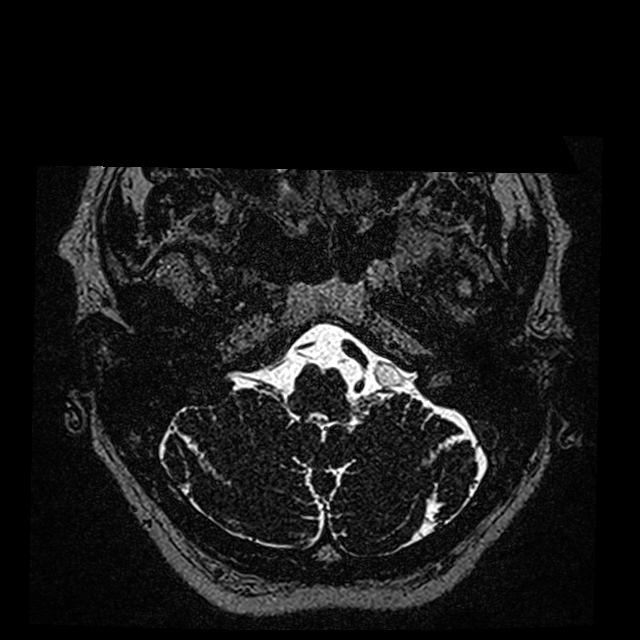
Routine MRI of the internal auditory meatuses and cerebellopontine angles, axial plane, 1.5 T, man. The patient's left is on the viewer's right. The plane is angled, so extents across slices are measured along the stack.
Heavily T2-weighted image, slice 24/72 from the bottom; slice spacing 0.6 mm.
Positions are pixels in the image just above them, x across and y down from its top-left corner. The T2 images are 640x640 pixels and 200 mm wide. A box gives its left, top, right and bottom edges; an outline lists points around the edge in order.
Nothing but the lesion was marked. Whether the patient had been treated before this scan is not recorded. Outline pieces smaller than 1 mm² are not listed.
On the patient's left side there is a vestibular schwannoma: outline (376,363), (375,377), (376,381), (380,383), (381,386), (400,387), (403,385), (403,377), (401,373), (395,366), (392,365), (392,363), (389,362). On this slice it is 11 mm along its longest axis and 7.7 mm across.
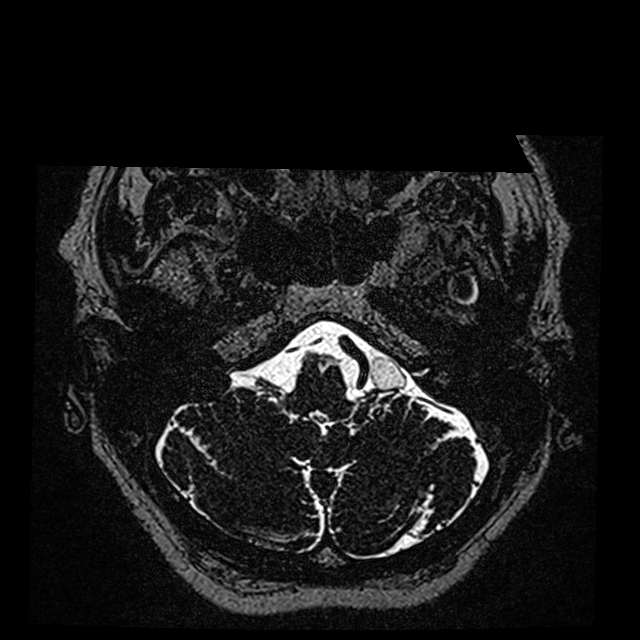
1.2 mm higher: slice 26/72.
The tumor on this image: outline (372,360), (371,383), (373,384), (375,390), (395,390), (405,387), (405,376), (403,375), (401,369), (396,366), (394,362), (387,359). On this slice it is 13 mm along its longest axis and 10 mm across.
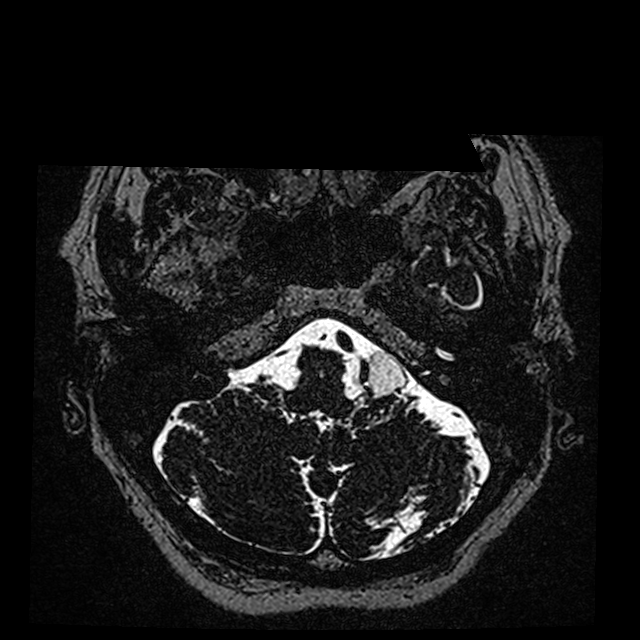
1.2 mm higher: slice 28/72.
The tumor on this image: outline (376,352), (370,358), (368,382), (373,391), (373,395), (376,398), (383,398), (402,389), (406,383), (407,376), (404,368), (396,357). On this slice it is 14 mm along its longest axis and 12 mm across.
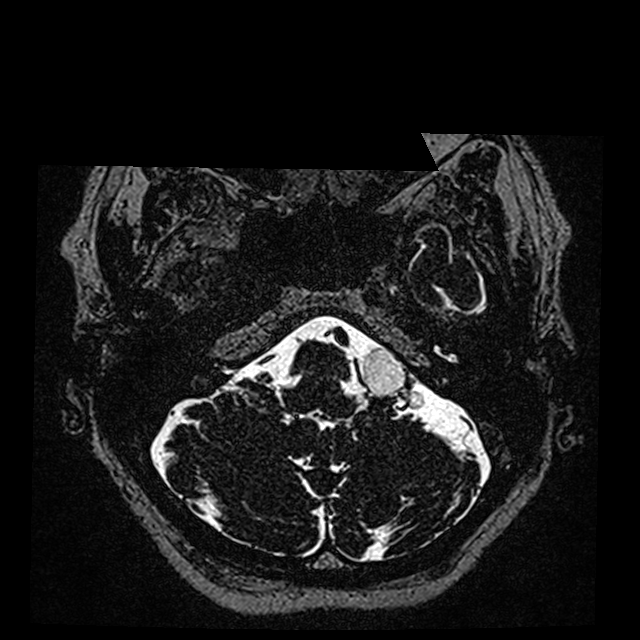
1.2 mm higher: slice 30/72.
The tumor on this image: outline (371,350), (364,360), (364,379), (367,387), (375,393), (394,394), (400,397), (410,408), (418,409), (422,407), (423,396), (413,388), (405,366), (388,350), (382,348). On this slice it is 24 mm along its longest axis and 13 mm across.
These levels pass through the lower part of the tumor, which is 20 mm tall in all.